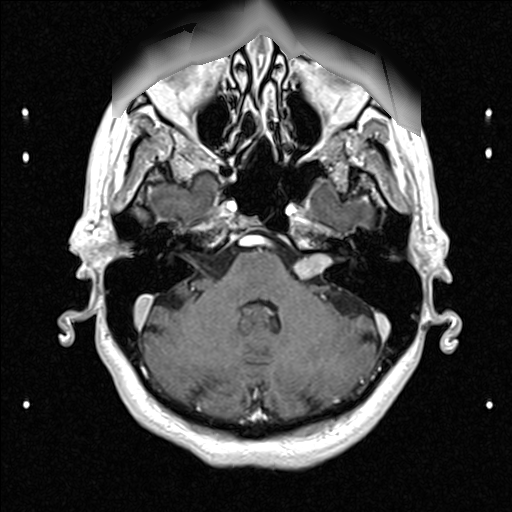
64-year-old woman. Axial 1.5 T MRI through the skull base and posterior fossa, done to plan Gamma Knife treatment; right side of the patient on the left.
T1-weighted with contrast image, slice 30/120 from the bottom; slice spacing 1.5 mm.
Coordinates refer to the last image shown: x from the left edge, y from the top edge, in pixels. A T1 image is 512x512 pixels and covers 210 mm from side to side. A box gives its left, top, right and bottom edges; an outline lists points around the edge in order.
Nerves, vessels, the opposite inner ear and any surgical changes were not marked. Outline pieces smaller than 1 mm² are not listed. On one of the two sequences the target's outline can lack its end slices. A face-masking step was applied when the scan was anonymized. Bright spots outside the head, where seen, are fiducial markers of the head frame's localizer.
Vestibular schwannoma on the left, outline (294,268), (294,266), (299,262), (304,259), (309,258), (317,254), (325,255), (330,258), (332,261), (332,263), (326,267), (321,273), (307,278), (300,277). On this slice it is 16 mm along its longest axis and 8.9 mm across. Enhancement is strong and mostly uniform.
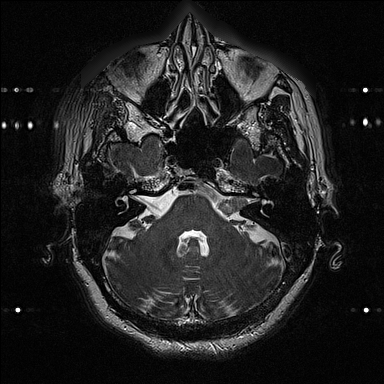
Nearly the same level, thin-slice T2-weighted TSE, slice 19/40.
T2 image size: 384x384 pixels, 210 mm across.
The tumor on this image: outline (248,201), (246,205), (239,210), (232,213), (224,213), (219,209), (219,205), (223,201), (229,200), (233,197), (243,198). On this slice it is 16 mm along its longest axis and 8.4 mm across. It is darker than the cerebrospinal fluid.
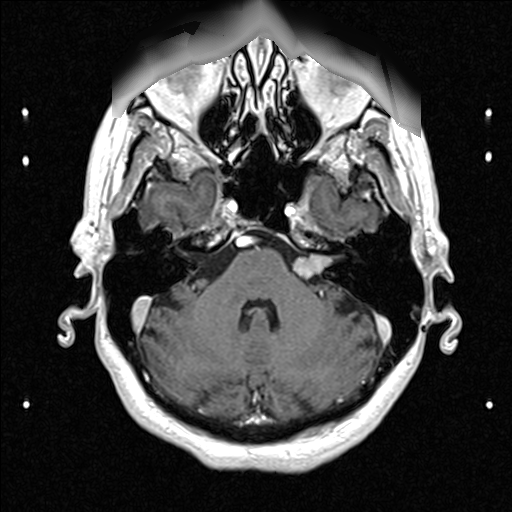
Next slice up, T1-weighted with contrast (31 of 120).
The tumor on this image: outline (294,270), (294,265), (299,258), (307,259), (310,257), (312,255), (330,258), (332,260), (331,264), (326,267), (320,273), (311,276), (300,275). On this slice it is 16 mm along its longest axis and 8.5 mm across. It enhances strongly and fairly evenly.
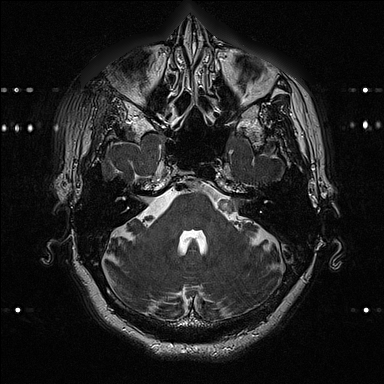
Nearly the same level, thin-slice T2-weighted TSE, slice 20/40.
The tumor on this image: outline (243,204), (240,208), (233,212), (231,211), (224,212), (219,208), (219,204), (222,200), (230,200), (232,198), (238,199), (241,201). On this slice it is 13 mm along its longest axis and 7.5 mm across.
The tumor is at its widest on T1 slice 31: 16 x 8.5 mm. Over all slices it is 10 mm tall, with a volume of 0.56 cm³.